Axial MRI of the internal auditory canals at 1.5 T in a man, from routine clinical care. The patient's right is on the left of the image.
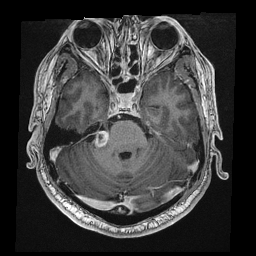
Contrast-enhanced T1-weighted image, slice 36/116 from the bottom; slice spacing 1.5 mm.
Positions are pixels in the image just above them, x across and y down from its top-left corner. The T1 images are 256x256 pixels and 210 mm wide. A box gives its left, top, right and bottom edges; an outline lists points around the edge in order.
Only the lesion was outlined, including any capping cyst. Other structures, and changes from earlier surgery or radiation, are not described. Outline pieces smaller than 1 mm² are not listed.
On the patient's right side there is a vestibular schwannoma: box (x1=92 y1=131 x2=109 y2=148). Longest in-plane diameter 17 mm, perpendicular width 13 mm. The enhancement is patchy, and part of the lesion stays darker.
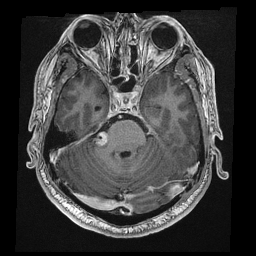
Slice 37 of 116, 1.5 mm higher.
The tumor on this image: box (x1=94 y1=131 x2=108 y2=146). Longest in-plane diameter 14 mm, perpendicular width 11 mm. The enhancement is patchy, and part of the lesion stays darker.
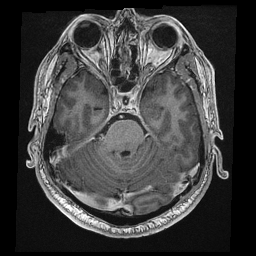
Slice 38 of 116, 1.5 mm higher.
The tumor on this image: box (x1=99 y1=134 x2=104 y2=141). Longest in-plane diameter 6.1 mm, perpendicular width 4.9 mm. The tumor's outline ends on this slice.
These levels pass through the upper part of a right vestibular schwannoma that spans 18 mm from bottom to top.